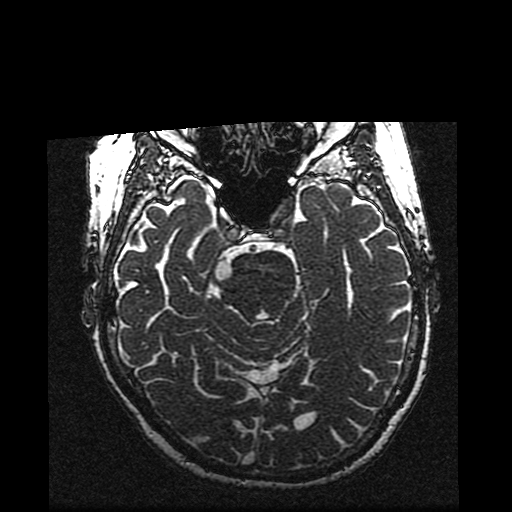
Axial 1.5 T MRI through the temporal bones and posterior fossa of a female patient; standard radiological display. The plane is angled, so extents across slices are measured along the stack.
FIESTA image, slice 94/116 from the bottom; slice spacing 0.4 mm.
Findings:
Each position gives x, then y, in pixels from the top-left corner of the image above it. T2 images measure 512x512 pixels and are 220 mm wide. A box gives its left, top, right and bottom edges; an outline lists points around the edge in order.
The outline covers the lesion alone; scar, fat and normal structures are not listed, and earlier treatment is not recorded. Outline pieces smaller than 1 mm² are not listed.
There is a right-sided vestibular schwannoma, box {"x1": 213, "y1": 260, "x2": 235, "y2": 292}. It measures 15 x 9 mm on this slice (longest diameter and the width at right angles to it).
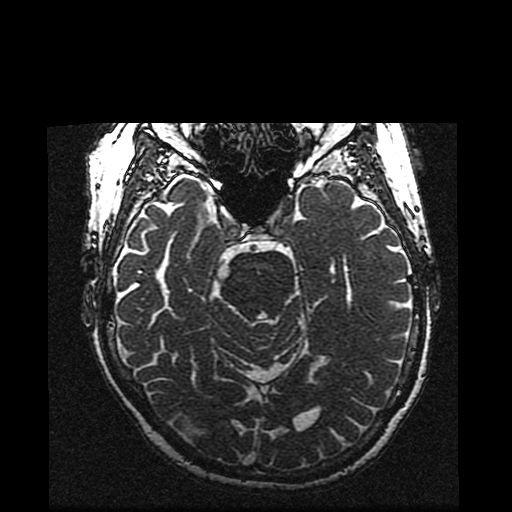
Slice 97 of 116, 1.2 mm higher.
Tumor: box {"x1": 217, "y1": 262, "x2": 231, "y2": 281}. It measures 8.6 x 6.5 mm on this slice (longest diameter and the width at right angles to it). It is darker than the cerebrospinal fluid.
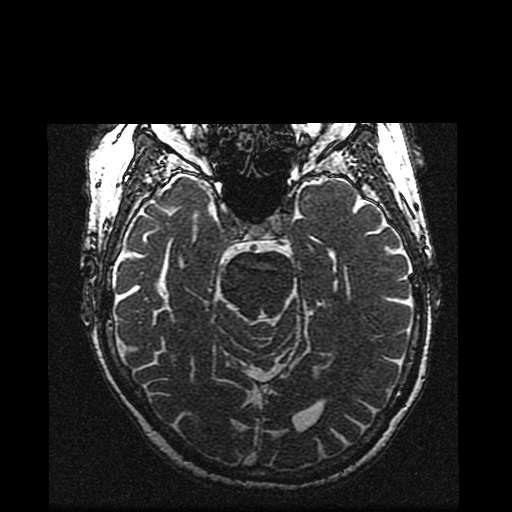
Slice 100 of 116, 1.2 mm higher.
Tumor: box {"x1": 219, "y1": 266, "x2": 227, "y2": 274}. It measures 4.2 x 3.1 mm on this slice (longest diameter and the width at right angles to it). This is the highest slice with a tumor outline.
Impression:
These levels pass through the upper part of a right vestibular schwannoma that spans 22 mm from bottom to top.